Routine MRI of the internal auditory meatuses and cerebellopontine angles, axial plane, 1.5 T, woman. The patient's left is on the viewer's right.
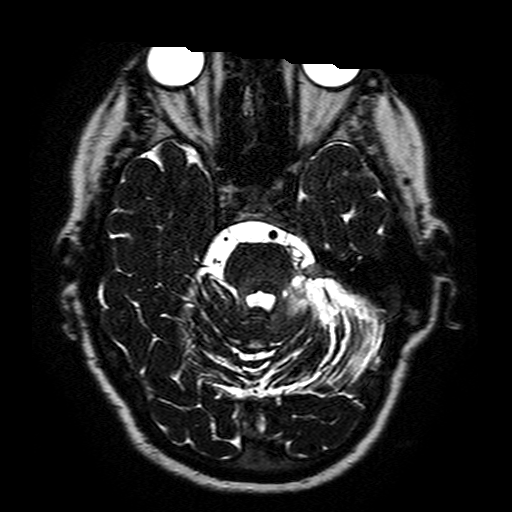
High-resolution T2-weighted (DRIVE), slice 52 of 72 (counted upward, 0.6 mm apart).
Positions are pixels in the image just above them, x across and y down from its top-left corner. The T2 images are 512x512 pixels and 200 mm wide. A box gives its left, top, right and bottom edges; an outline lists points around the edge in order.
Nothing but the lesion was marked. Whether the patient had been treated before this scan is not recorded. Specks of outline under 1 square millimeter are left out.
On the patient's left side there is an acoustic neuroma (vestibular schwannoma): outline (304, 269), (304, 275), (308, 275), (312, 278), (322, 278), (325, 276), (325, 273), (324, 273), (323, 269), (317, 263), (314, 263), (312, 266), (308, 266). Longest in-plane diameter 8.6 mm, perpendicular width 6.1 mm. It is darker than the cerebrospinal fluid.
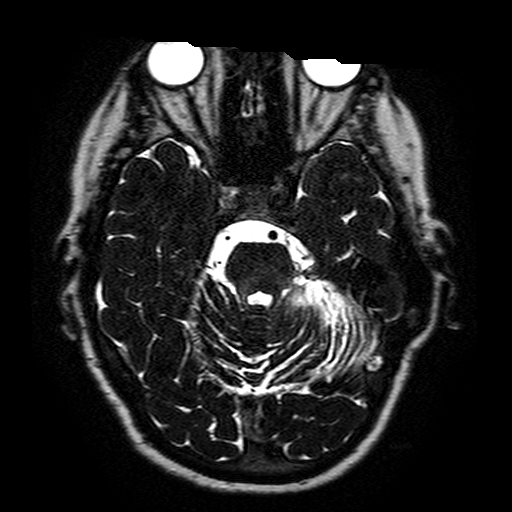
Slice 54 of 72.
The tumor on this image: box [304, 264, 318, 280]. Longest in-plane diameter 7 mm, perpendicular width 6.3 mm.
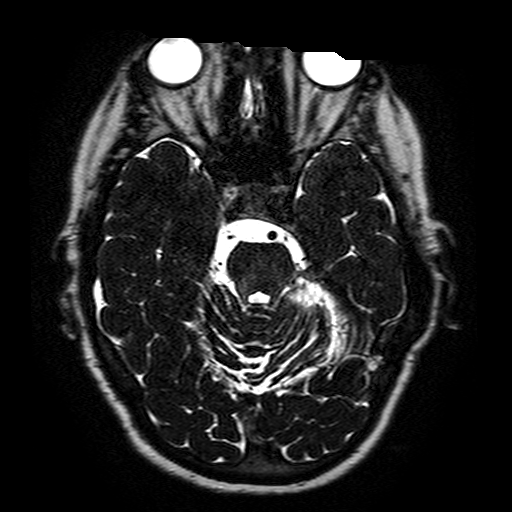
Slice 56 of 72.
The tumor on this image: box [303, 269, 315, 280]. Longest in-plane diameter 5.5 mm, perpendicular width 4.4 mm. This is the highest slice with a tumor outline.
These levels pass through the upper part of a left acoustic neuroma (vestibular schwannoma) that spans 19 mm from bottom to top.